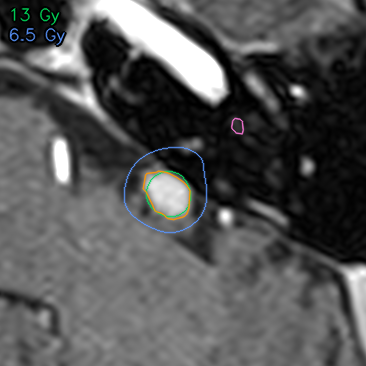
Close-up axial MR images (50 mm field) with the lines of a single-session Gamma Knife plan; 63-year-old female patient, patient's left on the viewer's right.
Contrast-enhanced T1-weighted 3D gradient-echo, lower part of the target.
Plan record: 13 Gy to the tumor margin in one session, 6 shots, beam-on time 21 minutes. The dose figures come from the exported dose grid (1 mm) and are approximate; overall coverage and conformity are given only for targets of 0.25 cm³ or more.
The orange line is the outline of the target, a left acoustic neuroma (vestibular schwannoma). The green line is the prescription isodose, 13 Gy, and the blue line is half of it, 6.5 Gy. Pink: the left cochlea. On this slice about 89% of the target is inside the prescription isodose. The cochlea lies outside the 6.5 Gy line on this slice.
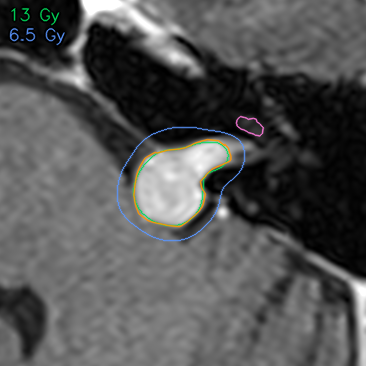
Level of the largest cross-section, contrast-enhanced T1-weighted 3D gradient-echo.
On this slice about 95% of the target is inside the prescription isodose. The cochlea lies outside the 6.5 Gy line on this slice.
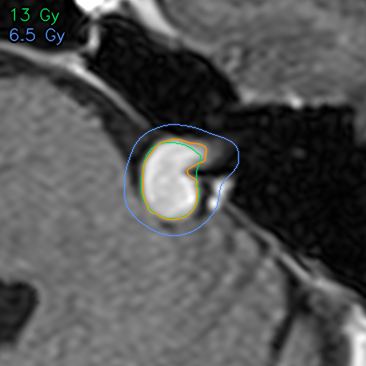
Upper level, contrast-enhanced T1-weighted 3D gradient-echo.
On this slice about 94% of the target is inside the prescription isodose.
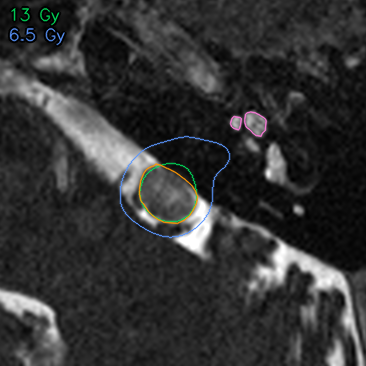
High-resolution T2-weighted (CISS), level of the cochlea.
On this slice about 97% of the target is inside the prescription isodose. The cochlea lies outside the 6.5 Gy line on this slice.
Target 0.56 cm³; prescription isodose volume 0.58 cm³; coverage ~94%; selectivity ~0.92; Paddick conformity index ~0.86; gradient index ~2.7; maximum dose ~24 Gy (prescription at the 54% isodose).
Over all its slices, the cochlea receives a mean dose of about 2.4 Gy and a maximum of about 4.1 Gy.